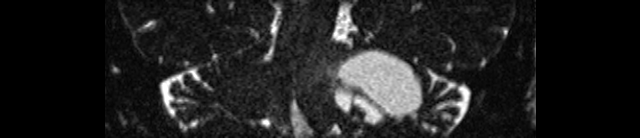
Routine MRI of the internal auditory meatuses and cerebellopontine angles, coronal plane, 1.5 T, male patient. The patient's left is on the viewer's right. These are multiplanar reformats.
Slice 68 of 100, heavily T2-weighted (0.4 mm spacing, numbered from anterior to posterior).
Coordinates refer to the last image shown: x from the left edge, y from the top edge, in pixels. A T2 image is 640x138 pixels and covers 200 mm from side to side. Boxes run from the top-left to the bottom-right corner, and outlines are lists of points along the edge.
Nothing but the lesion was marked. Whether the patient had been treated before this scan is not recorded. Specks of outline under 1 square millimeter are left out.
Acoustic neuroma (vestibular schwannoma) on the left, outline (x=332, y=62), (x=334, y=67), (x=329, y=70), (x=326, y=89), (x=332, y=93), (x=332, y=102), (x=339, y=108), (x=346, y=126), (x=393, y=125), (x=419, y=113), (x=425, y=98), (x=423, y=77), (x=418, y=76), (x=405, y=57), (x=383, y=48), (x=346, y=48). Longest in-plane diameter 32 mm, perpendicular width 28 mm.
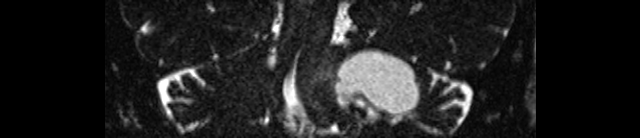
Slice 71 of 100, 1.2 mm further back.
The tumor on this image: outline (x=331, y=70), (x=328, y=89), (x=334, y=93), (x=334, y=101), (x=350, y=120), (x=350, y=126), (x=394, y=124), (x=418, y=110), (x=422, y=79), (x=405, y=57), (x=382, y=48), (x=347, y=48), (x=348, y=52), (x=342, y=54), (x=335, y=63), (x=336, y=68). Longest in-plane diameter 30 mm, perpendicular width 27 mm. It is darker than the cerebrospinal fluid.
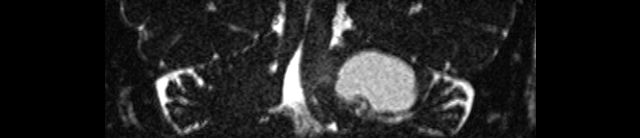
Slice 74 of 100, 1.2 mm further back.
The tumor on this image: outline (x=337, y=63), (x=339, y=67), (x=334, y=70), (x=332, y=92), (x=347, y=113), (x=356, y=116), (x=358, y=126), (x=387, y=123), (x=389, y=118), (x=407, y=118), (x=413, y=113), (x=420, y=96), (x=420, y=79), (x=403, y=57), (x=378, y=48), (x=352, y=48). Longest in-plane diameter 28 mm, perpendicular width 26 mm. Its signal is lower than that of CSF on this sequence.
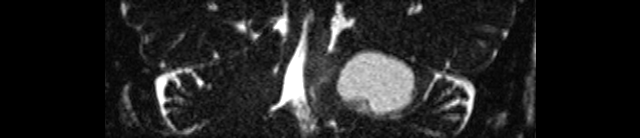
Slice 77 of 100, 1.2 mm further back.
The tumor on this image: outline (x=340, y=63), (x=333, y=89), (x=339, y=101), (x=352, y=113), (x=361, y=114), (x=369, y=122), (x=379, y=122), (x=381, y=118), (x=404, y=118), (x=410, y=113), (x=411, y=103), (x=418, y=96), (x=418, y=77), (x=400, y=57), (x=376, y=48), (x=357, y=48). Longest in-plane diameter 27 mm, perpendicular width 23 mm.
These levels pass through the back part of a left acoustic neuroma (vestibular schwannoma) that spans 34 mm from front to back.